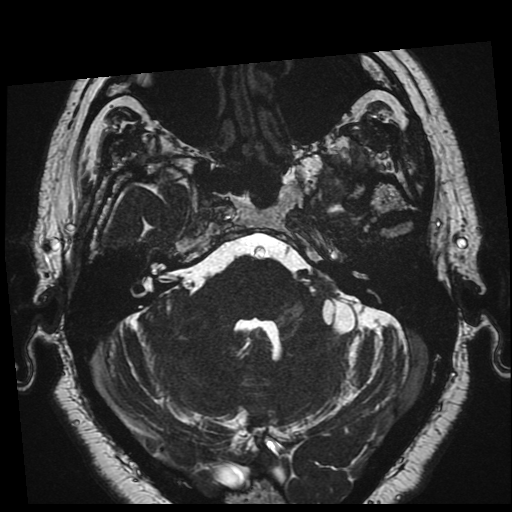
Routine MRI of the internal auditory meatuses and cerebellopontine angles, axial plane, 1.5 T, male patient. The patient's left is on the viewer's right.
Slice 42 of 68, high-resolution T2-weighted (FIESTA) (0.5 mm spacing, numbered from below).
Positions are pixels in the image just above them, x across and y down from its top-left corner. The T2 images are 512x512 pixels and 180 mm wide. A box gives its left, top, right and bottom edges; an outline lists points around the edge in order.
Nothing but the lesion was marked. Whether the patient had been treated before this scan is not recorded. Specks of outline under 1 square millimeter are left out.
On the patient's left side there is an acoustic neuroma (vestibular schwannoma): outline (298 271), (297 273), (298 279), (307 278), (313 290), (315 290), (321 298), (331 299), (337 296), (335 287), (332 282), (320 277), (316 270), (314 270), (313 274), (309 274), (307 269), (302 269). Longest in-plane diameter 16 mm, perpendicular width 7.3 mm. Compared with the bright fluid it appears gray.
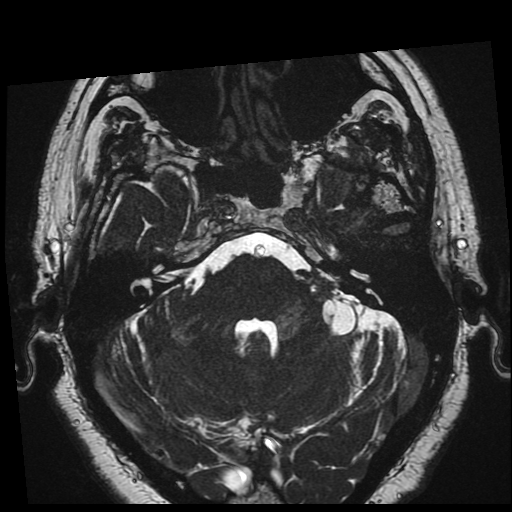
Slice 44 of 68.
The tumor on this image: outline (299 269), (298 275), (303 275), (312 282), (315 289), (315 294), (318 298), (323 301), (329 301), (330 299), (332 299), (331 292), (335 289), (335 284), (329 278), (326 278), (317 270), (306 271), (305 269). Longest in-plane diameter 16 mm, perpendicular width 7.7 mm.
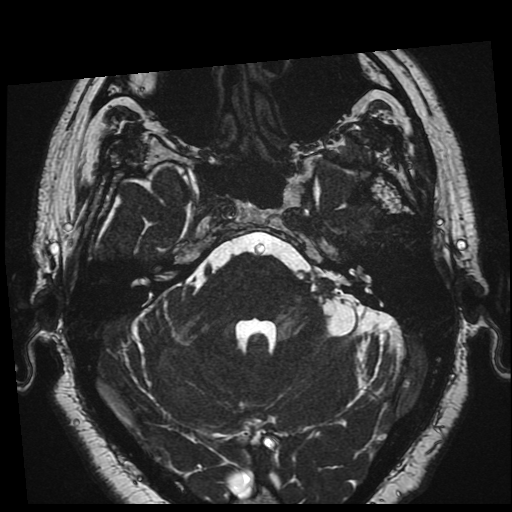
Slice 46 of 68.
The tumor on this image: 2 parts, box {"x1": 315, "y1": 277, "x2": 335, "y2": 299}; box {"x1": 304, "y1": 273, "x2": 311, "y2": 280}.
These levels pass through the middle part of the tumor, which is 16 mm tall in all.